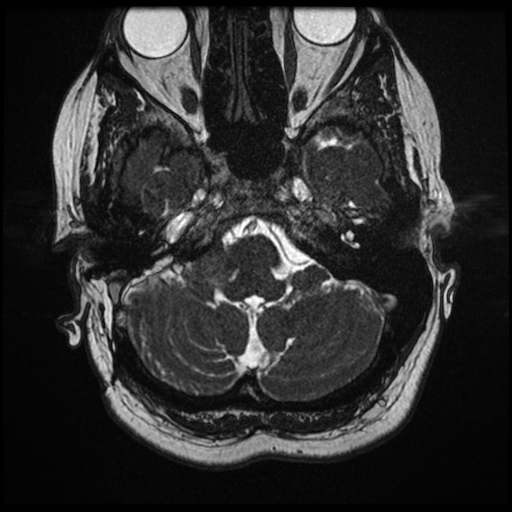
Routine MRI of the internal auditory meatuses and cerebellopontine angles, axial plane, 1.5 T, woman. The patient's left is on the viewer's right.
Slice 51 of 116, FIESTA (0.5 mm spacing, numbered from below).
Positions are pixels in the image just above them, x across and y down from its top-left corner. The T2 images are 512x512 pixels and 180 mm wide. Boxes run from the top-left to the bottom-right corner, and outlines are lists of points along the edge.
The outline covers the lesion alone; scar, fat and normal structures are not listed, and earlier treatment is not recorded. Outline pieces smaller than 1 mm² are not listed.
Acoustic neuroma (vestibular schwannoma) on the right, box left=193, top=242, right=227, bottom=279. On this slice it is 15 mm along its longest axis and 10 mm across. Compared with the bright fluid it appears gray.
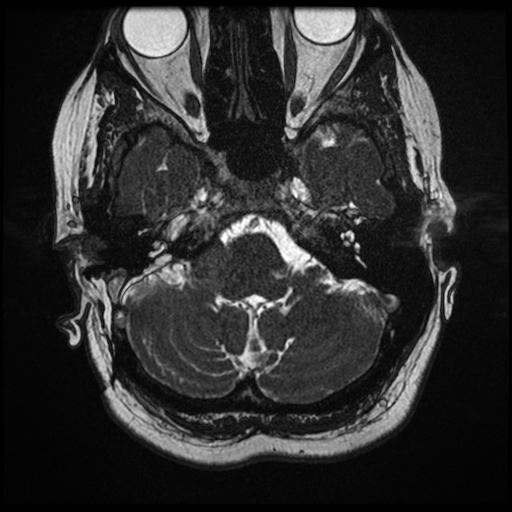
Slice 53 of 116.
The tumor on this image: box left=192, top=240, right=229, bottom=279. On this slice it is 16 mm along its longest axis and 11 mm across. Compared with the bright fluid it appears gray.
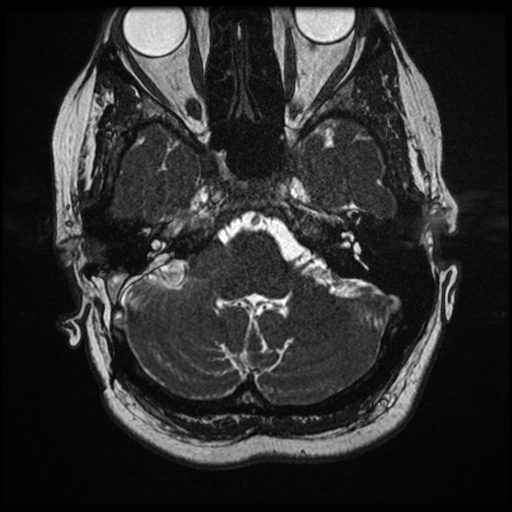
Slice 55 of 116.
The tumor on this image: box left=188, top=239, right=230, bottom=280. On this slice it is 16 mm along its longest axis and 14 mm across. It is darker than the cerebrospinal fluid.
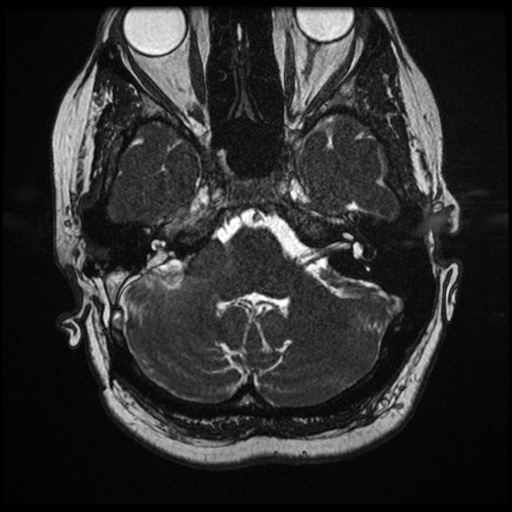
Slice 57 of 116.
The tumor on this image: box left=184, top=238, right=227, bottom=280. On this slice it is 17 mm along its longest axis and 14 mm across.
These levels pass through the lower part of the tumor, which is 18 mm tall in all.